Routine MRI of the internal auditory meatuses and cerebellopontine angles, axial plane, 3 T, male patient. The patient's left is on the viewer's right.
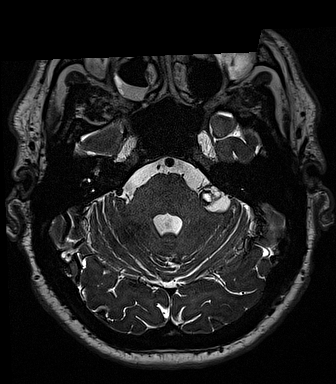
Slice 36 of 60, high-resolution T2-weighted (SPACE) (0.5 mm spacing, numbered from below).
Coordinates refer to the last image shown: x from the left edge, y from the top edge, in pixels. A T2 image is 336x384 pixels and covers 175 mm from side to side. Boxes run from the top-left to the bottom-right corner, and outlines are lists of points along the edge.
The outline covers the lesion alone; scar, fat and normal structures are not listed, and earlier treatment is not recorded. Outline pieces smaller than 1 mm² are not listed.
Acoustic neuroma (vestibular schwannoma) on the left, outline [187,170], [184,173], [186,184], [191,190], [195,190], [198,193], [205,210], [207,212], [225,211], [230,204], [230,198], [224,194], [222,190], [208,183], [204,179], [204,176], [197,170]. It measures 29 x 14 mm on this slice (longest diameter and the width at right angles to it).
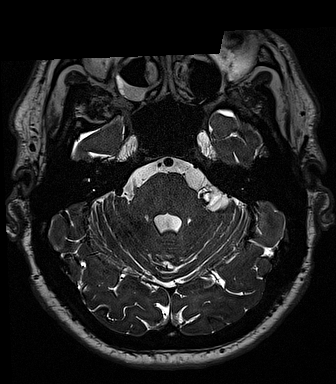
Slice 38 of 60, 1 mm higher.
The tumor on this image: outline [187,171], [187,183], [192,189], [197,191], [198,200], [205,208], [210,209], [211,211], [227,208], [228,201], [226,195], [222,194], [216,186], [212,186], [212,183], [204,177], [201,170]. It measures 28 x 13 mm on this slice (longest diameter and the width at right angles to it).
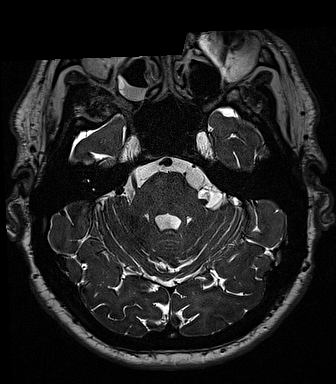
Slice 40 of 60, 1 mm higher.
The tumor on this image: outline [190,170], [187,174], [186,180], [188,181], [190,186], [197,190], [198,200], [203,207], [207,207], [212,210], [221,207], [223,195], [220,190], [212,183], [208,183], [200,170]. It measures 25 x 12 mm on this slice (longest diameter and the width at right angles to it).
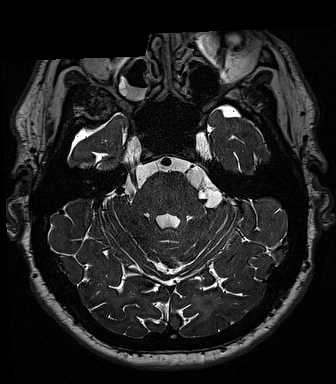
Slice 42 of 60, 1 mm higher.
The tumor on this image: outline [190,170], [188,172], [188,182], [194,190], [199,191], [198,194], [199,202], [202,204], [204,208], [212,208], [217,206], [219,202], [222,201], [222,196], [218,188], [210,184], [203,177], [201,170]. It measures 23 x 12 mm on this slice (longest diameter and the width at right angles to it).
These levels pass through the upper part of a left acoustic neuroma (vestibular schwannoma) that spans 20 mm from bottom to top.